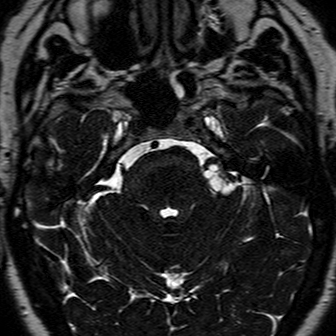
Routine clinical MRI of the inner ear region (axial, 1.5 T), female patient; right side of the patient on the left.
Heavily T2-weighted image, slice 25/40 from the bottom; slice spacing 0.7 mm.
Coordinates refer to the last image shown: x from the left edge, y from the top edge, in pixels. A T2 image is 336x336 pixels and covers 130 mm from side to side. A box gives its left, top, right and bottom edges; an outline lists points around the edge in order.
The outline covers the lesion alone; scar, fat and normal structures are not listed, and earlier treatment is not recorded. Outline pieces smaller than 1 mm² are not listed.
Left vestibular schwannoma (acoustic neuroma): box [203, 158, 237, 196]. On this slice it is 16 mm along its longest axis and 10 mm across.
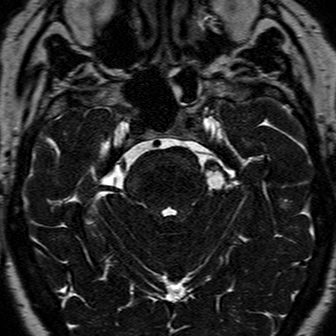
Slice 27 of 40, 1.4 mm higher.
Tumor: box [204, 160, 229, 191]. On this slice it is 13 mm along its longest axis and 9.9 mm across.
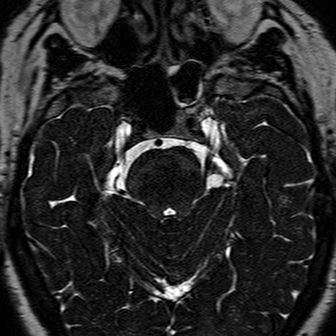
Slice 29 of 40, 1.4 mm higher.
Tumor: box [206, 165, 224, 189]. On this slice it is 9.7 mm along its longest axis and 8.2 mm across.
These levels pass through the upper part of the tumor, which is 20 mm tall in all.